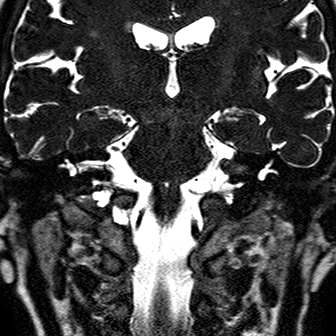
Routine clinical MRI of the inner ear region (coronal, 1.5 T), female patient; right side of the patient on the left.
Slice 22 of 40, heavily T2-weighted (0.7 mm spacing, numbered from anterior to posterior).
Findings:
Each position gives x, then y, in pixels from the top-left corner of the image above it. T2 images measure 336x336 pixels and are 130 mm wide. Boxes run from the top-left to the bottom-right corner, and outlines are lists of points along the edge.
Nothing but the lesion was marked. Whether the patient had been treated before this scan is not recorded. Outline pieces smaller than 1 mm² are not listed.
On the patient's left side there is a vestibular schwannoma: outline (221 165), (221 168), (222 168), (223 172), (225 174), (230 174), (230 175), (248 175), (251 170), (244 163), (235 163), (235 162), (232 162), (231 160), (225 160), (223 162), (223 164). Longest in-plane diameter 12 mm, perpendicular width 5.7 mm. It is darker than the cerebrospinal fluid.
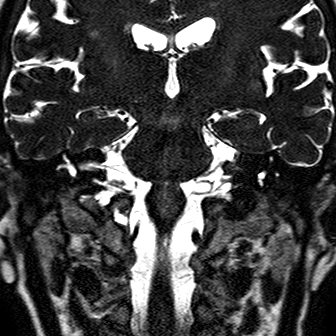
Slice 24 of 40, 1.4 mm further back.
Tumor: outline (223 164), (222 169), (225 172), (225 174), (243 175), (243 169), (241 169), (240 167), (235 167), (233 164), (230 164), (229 160), (226 160), (226 162). Longest in-plane diameter 8.8 mm, perpendicular width 5.4 mm.
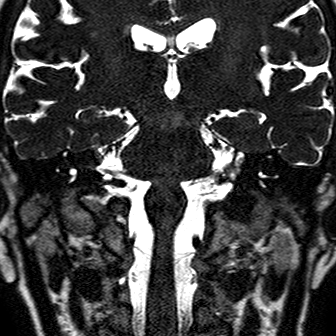
Slice 26 of 40, 1.4 mm further back.
Tumor: box {"x1": 225, "y1": 168, "x2": 231, "y2": 174}. Longest in-plane diameter 3 mm, perpendicular width 2.6 mm.
Summary:
These levels pass through the back part of a left vestibular schwannoma that spans 9.1 mm from front to back.